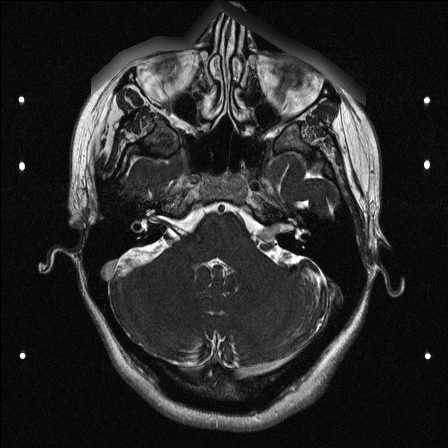
Stereotactic planning MRI (1.5 T), axial, 39-year-old woman. Standard radiological display.
Thin-slice T2-weighted CISS image, slice 33/80 from the bottom; slice spacing 1.5 mm.
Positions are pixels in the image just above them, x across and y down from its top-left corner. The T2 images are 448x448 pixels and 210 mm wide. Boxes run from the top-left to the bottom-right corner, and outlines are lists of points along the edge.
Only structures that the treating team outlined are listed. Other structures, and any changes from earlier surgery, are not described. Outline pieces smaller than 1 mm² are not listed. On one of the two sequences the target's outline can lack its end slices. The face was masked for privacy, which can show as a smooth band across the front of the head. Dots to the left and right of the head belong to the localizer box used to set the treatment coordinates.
Left vestibular schwannoma: outline (258,235), (258,231), (263,228), (279,224), (281,225), (282,228), (281,231), (275,236), (273,239), (267,241), (264,240), (260,238). Longest in-plane diameter 12 mm, perpendicular width 6.8 mm. Its signal is lower than that of CSF on this sequence.
Left cochlea: box (x1=288 y1=217 x2=297 y2=225).
This level passes through the lower part of the tumor, which is 15 mm tall in all.
The shortest distance from the tumor to the cochlea, over all slices, is 2.6 mm.